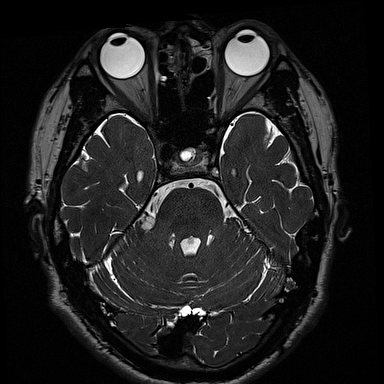
Routine clinical MRI of the inner ear region (axial, 3 T), male patient; right side of the patient on the left.
Heavily T2-weighted, slice 53 of 60 (counted upward, 0.5 mm apart).
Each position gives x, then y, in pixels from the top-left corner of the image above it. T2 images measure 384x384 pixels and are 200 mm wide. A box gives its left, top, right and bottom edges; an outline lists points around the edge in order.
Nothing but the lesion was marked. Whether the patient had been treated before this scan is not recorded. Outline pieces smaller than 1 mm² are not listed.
There is a right-sided vestibular schwannoma, outline (145,216), (144,218), (142,218), (140,220), (140,227), (143,230), (151,230), (155,226), (155,219), (150,216). It measures 8.8 x 7.8 mm on this slice (longest diameter and the width at right angles to it). Compared with the bright fluid it appears gray.
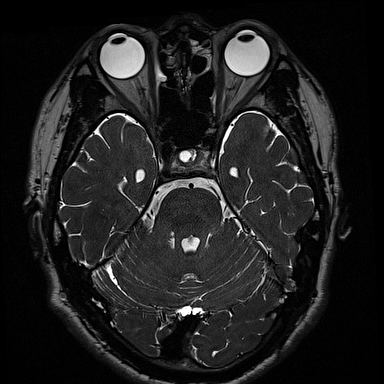
Slice 55 of 60.
The tumor on this image: box (x1=145 y1=217 x2=152 y2=228). It measures 6 x 3.9 mm on this slice (longest diameter and the width at right angles to it).
These levels pass through the upper part of a right vestibular schwannoma that spans 20 mm from bottom to top.